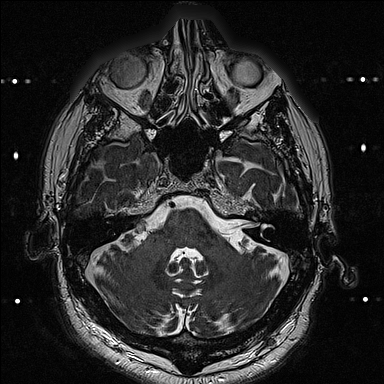
68-year-old man. Axial 1.5 T MRI through the skull base and posterior fossa, done to plan Gamma Knife treatment; right side of the patient on the left.
Slice 26 of 40, high-resolution T2-weighted (1.5 mm spacing, numbered from below).
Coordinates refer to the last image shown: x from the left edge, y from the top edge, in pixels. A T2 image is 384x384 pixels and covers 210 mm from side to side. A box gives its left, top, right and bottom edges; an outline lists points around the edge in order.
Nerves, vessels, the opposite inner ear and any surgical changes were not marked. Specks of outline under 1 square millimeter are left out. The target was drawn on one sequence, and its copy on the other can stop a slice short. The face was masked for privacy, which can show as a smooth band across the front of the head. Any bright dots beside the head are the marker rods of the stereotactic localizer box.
Vestibular schwannoma on the right, box x1=134, y1=220, x2=144, y2=233. Longest in-plane diameter 7.1 mm, perpendicular width 4.9 mm. It is darker than the cerebrospinal fluid.
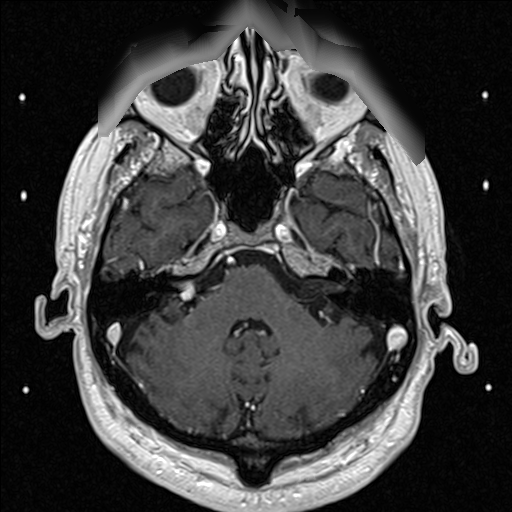
Nearly the same level, contrast-enhanced T1-weighted, slice 44/120.
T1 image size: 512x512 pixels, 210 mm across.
Tumor: box x1=180, y1=281, x2=195, y2=301. Longest in-plane diameter 8.3 mm, perpendicular width 6.5 mm. The lesion enhances.
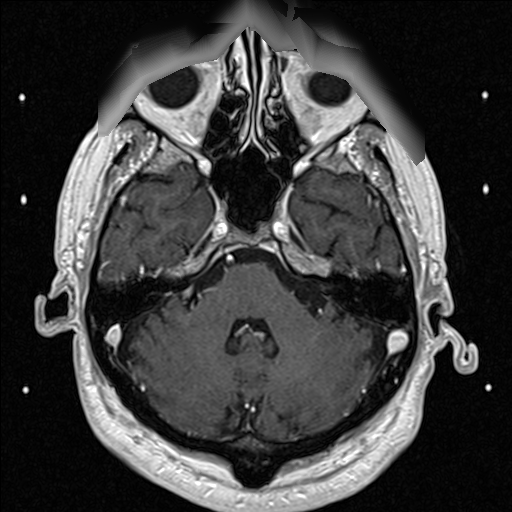
Slice 45 of 120, contrast-enhanced T1-weighted.
Tumor: box x1=183, y1=287, x2=192, y2=296. Longest in-plane diameter 4.5 mm, perpendicular width 2.8 mm. This is the highest slice with a tumor outline.
These levels pass through the upper part of a right vestibular schwannoma that spans 10 mm from bottom to top.